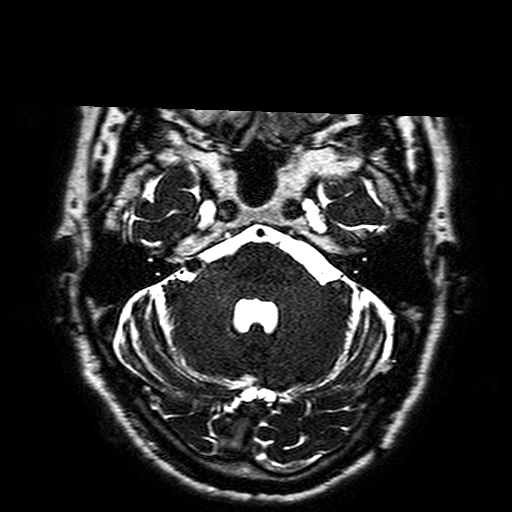
Axial 1.5 T MRI through the temporal bones and posterior fossa of a man; standard radiological display.
Slice 41 of 60, heavily T2-weighted (0.6 mm spacing, numbered from below).
FINDINGS:
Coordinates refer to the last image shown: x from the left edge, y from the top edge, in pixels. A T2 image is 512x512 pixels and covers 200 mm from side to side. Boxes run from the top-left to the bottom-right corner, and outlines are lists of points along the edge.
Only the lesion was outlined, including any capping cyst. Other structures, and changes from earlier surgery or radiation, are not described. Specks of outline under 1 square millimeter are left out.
There is a right-sided vestibular schwannoma, box left=185, top=258, right=202, bottom=273. Longest in-plane diameter 7.4 mm, perpendicular width 6.6 mm. Compared with the bright fluid it appears gray.
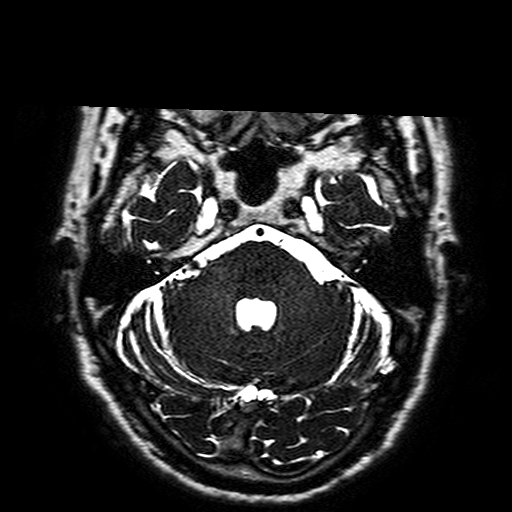
1.2 mm higher: slice 43/60.
The tumor on this image: box left=190, top=261, right=199, bottom=269. Longest in-plane diameter 4.4 mm, perpendicular width 3.9 mm.
Summary:
These levels pass through the upper part of the tumor, which is 7.8 mm tall in all.